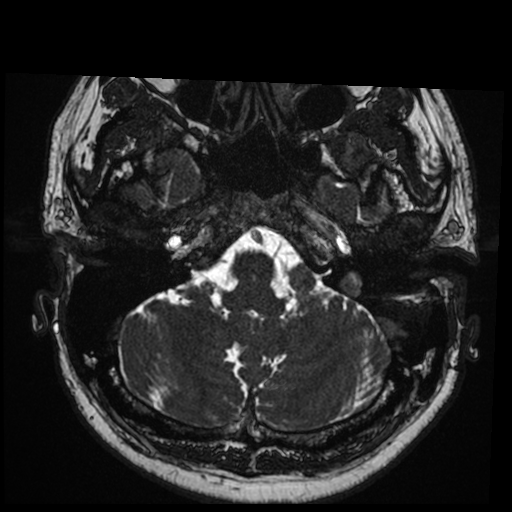
Axial 1.5 T MRI through the temporal bones and posterior fossa of a man; standard radiological display.
FIESTA image, slice 47/116 from the bottom; slice spacing 0.5 mm.
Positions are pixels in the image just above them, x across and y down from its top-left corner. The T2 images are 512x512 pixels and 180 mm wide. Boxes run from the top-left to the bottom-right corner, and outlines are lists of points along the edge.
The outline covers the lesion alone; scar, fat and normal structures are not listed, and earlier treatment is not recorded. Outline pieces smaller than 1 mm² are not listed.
There is a left-sided vestibular schwannoma, outline (296,264), (290,270), (290,273), (289,273), (290,288), (298,294), (310,292), (316,286), (316,276), (310,271), (310,268), (307,268), (304,264). Longest in-plane diameter 11 mm, perpendicular width 10 mm. It is darker than the cerebrospinal fluid.
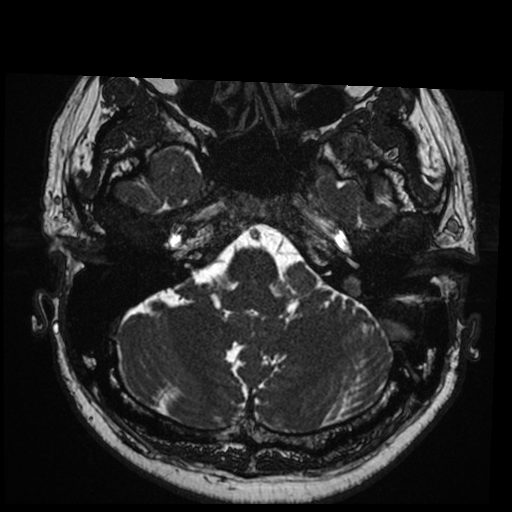
1 mm higher: slice 49/116.
Schwannoma, outline (292,264), (287,269), (288,284), (298,295), (309,295), (317,285), (317,276), (315,276), (312,272), (310,272), (303,263). Longest in-plane diameter 12 mm, perpendicular width 10 mm.
These levels pass through the lower part of the tumor, which is 16 mm tall in all.